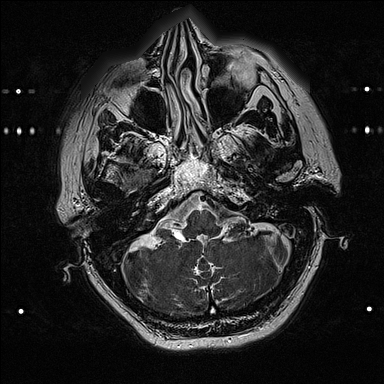
Stereotactic planning MRI (1.5 T), axial, 68-year-old woman. Standard radiological display.
Slice 20 of 40, thin-slice T2-weighted TSE (1.5 mm spacing, numbered from below).
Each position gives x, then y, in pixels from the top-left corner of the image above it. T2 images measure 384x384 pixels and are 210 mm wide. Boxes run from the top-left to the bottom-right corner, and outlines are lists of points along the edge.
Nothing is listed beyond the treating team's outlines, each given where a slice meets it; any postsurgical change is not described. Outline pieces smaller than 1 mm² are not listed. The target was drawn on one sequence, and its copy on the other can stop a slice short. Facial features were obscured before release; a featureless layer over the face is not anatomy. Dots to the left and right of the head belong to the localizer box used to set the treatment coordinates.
Vestibular schwannoma (acoustic neuroma) on the right, box left=155, top=221, right=163, bottom=228. Longest in-plane diameter 5.5 mm, perpendicular width 3.1 mm.
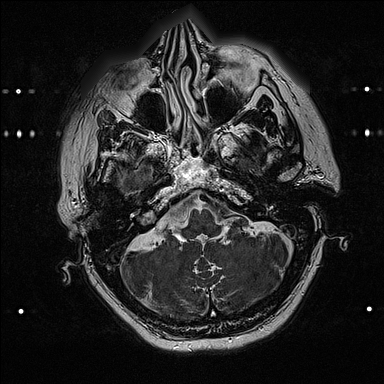
Slice 21 of 40, thin-slice T2-weighted TSE.
Tumor: outline [165, 225], [162, 230], [157, 229], [152, 223], [142, 224], [142, 221], [138, 218], [151, 210], [163, 221]. Longest in-plane diameter 15 mm, perpendicular width 9.4 mm.
These levels pass through the lower part of the tumor, which is 12 mm tall in all.